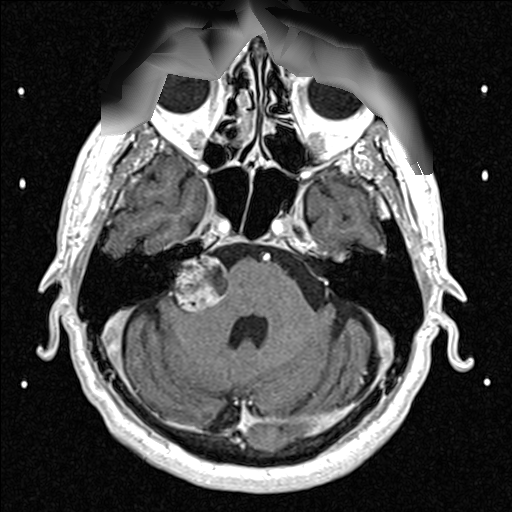
MRI through the posterior fossa, axial plane, 1.5 T. 70-year-old man; planning study for stereotactic radiosurgery. Anterior is up and the patient's left is on the viewer's right.
Contrast-enhanced T1-weighted image, slice 36/120 from the bottom; slice spacing 1.5 mm.
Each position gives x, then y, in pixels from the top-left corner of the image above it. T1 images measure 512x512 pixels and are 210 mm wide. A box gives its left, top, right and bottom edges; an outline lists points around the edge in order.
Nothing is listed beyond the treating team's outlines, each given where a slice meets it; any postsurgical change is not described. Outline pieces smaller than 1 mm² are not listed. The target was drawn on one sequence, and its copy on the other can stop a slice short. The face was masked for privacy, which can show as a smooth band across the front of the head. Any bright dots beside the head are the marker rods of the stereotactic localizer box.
Vestibular schwannoma on the right, box (x1=171 y1=256 x2=228 y2=312). On this slice it is 26 mm along its longest axis and 25 mm across. It enhances unevenly, with darker areas inside.
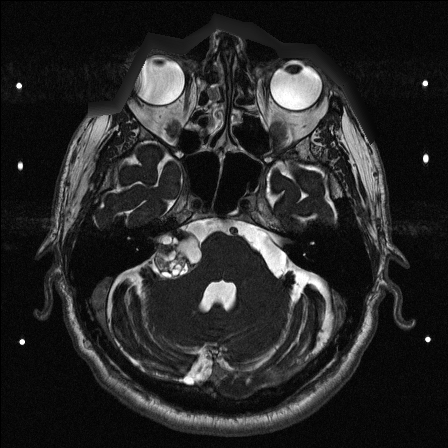
Nearly the same level, CISS, slice 30/80.
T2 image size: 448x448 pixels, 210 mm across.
Schwannoma, box (x1=151 y1=229 x2=201 y2=279). On this slice it is 26 mm along its longest axis and 25 mm across.
This level passes through the middle part of the tumor, which is 28 mm tall in all.